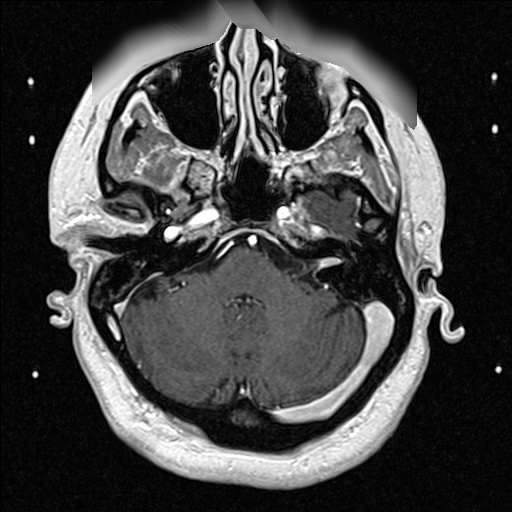
Axial MRI of the head at 1.5 T in a 54-year-old female patient, acquired for Gamma Knife radiosurgery planning. The patient's right is on the left of the image.
T1-weighted with contrast image, slice 40/160 from the bottom; slice spacing 1 mm.
FINDINGS:
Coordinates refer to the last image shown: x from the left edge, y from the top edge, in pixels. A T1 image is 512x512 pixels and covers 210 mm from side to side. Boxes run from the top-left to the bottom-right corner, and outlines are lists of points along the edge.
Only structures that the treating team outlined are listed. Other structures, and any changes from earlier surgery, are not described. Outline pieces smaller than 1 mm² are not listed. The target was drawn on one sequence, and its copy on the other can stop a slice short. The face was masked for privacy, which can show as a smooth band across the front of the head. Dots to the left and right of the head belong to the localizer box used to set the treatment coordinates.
On the patient's left side there is an acoustic neuroma (vestibular schwannoma): box x1=319, y1=257, x2=341, y2=268. Longest in-plane diameter 8.9 mm, perpendicular width 4.1 mm. It enhances and is brighter than brain.
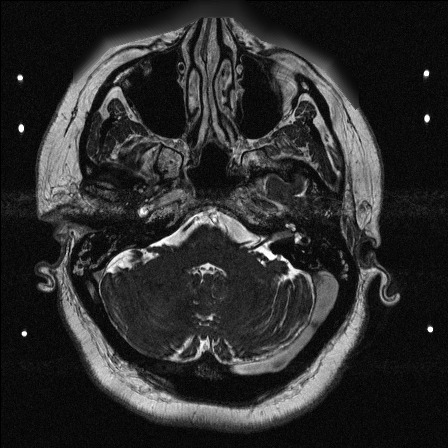
The matching CISS slice (35 of 80).
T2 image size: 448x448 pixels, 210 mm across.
Tumor: box x1=273, y1=231, x2=292, y2=240. Longest in-plane diameter 8.8 mm, perpendicular width 4 mm.
Summary:
This level passes through the middle part of a left acoustic neuroma (vestibular schwannoma) that spans 5 mm from bottom to top.